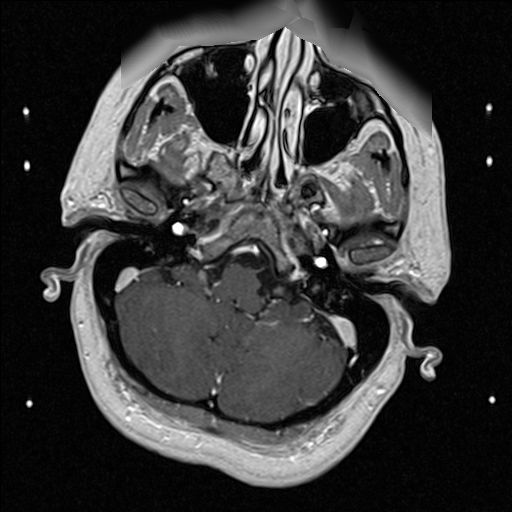
MRI through the posterior fossa, axial plane, 1.5 T. 56-year-old woman; planning study for stereotactic radiosurgery. Anterior is up and the patient's left is on the viewer's right.
Post-gadolinium T1-weighted, slice 30 of 120 (counted upward, 1.5 mm apart).
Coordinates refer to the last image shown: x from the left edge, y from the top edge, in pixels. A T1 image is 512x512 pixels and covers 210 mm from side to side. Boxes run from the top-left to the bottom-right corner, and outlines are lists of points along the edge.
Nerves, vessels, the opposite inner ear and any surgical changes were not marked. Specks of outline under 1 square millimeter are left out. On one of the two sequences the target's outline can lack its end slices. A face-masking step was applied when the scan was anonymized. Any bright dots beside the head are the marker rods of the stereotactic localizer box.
On the patient's left side there is a vestibular schwannoma: box x1=275, y1=287, x2=283, y2=293. On this slice it is 3.4 mm along its longest axis and 2.8 mm across. The tumor's outline begins on this slice and continues upward.
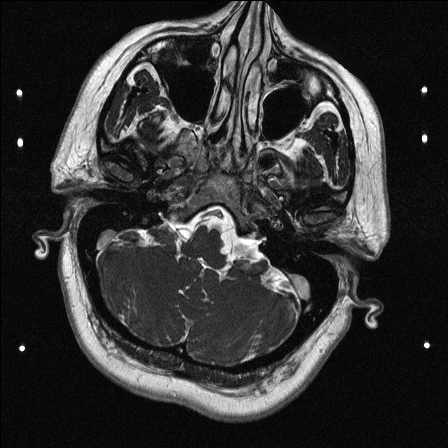
CISS, slice 34 of 80 (counted upward, 1.5 mm apart).
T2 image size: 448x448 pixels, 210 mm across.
Tumor: box x1=234, y1=245, x2=251, y2=258. On this slice it is 8.2 mm along its longest axis and 5.8 mm across.
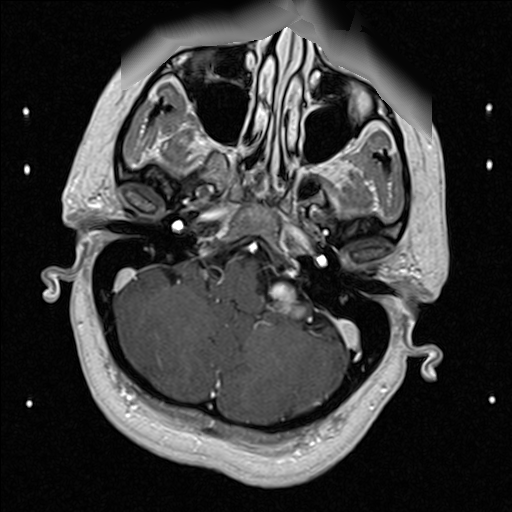
Nearly the same level, post-gadolinium T1-weighted, slice 31/120.
Tumor: box x1=270, y1=283, x2=295, y2=303. On this slice it is 11 mm along its longest axis and 7.4 mm across. It is bright after contrast.
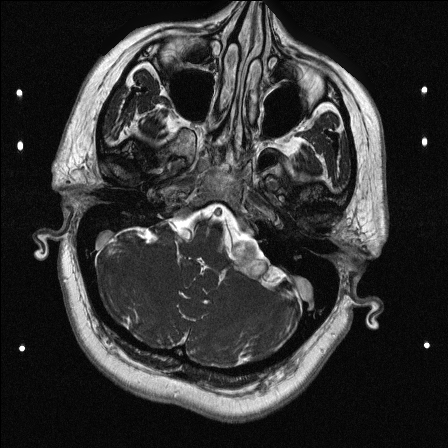
Next slice up, CISS (35 of 80).
Tumor: box x1=232, y1=241, x2=262, y2=272. On this slice it is 17 mm along its longest axis and 11 mm across.
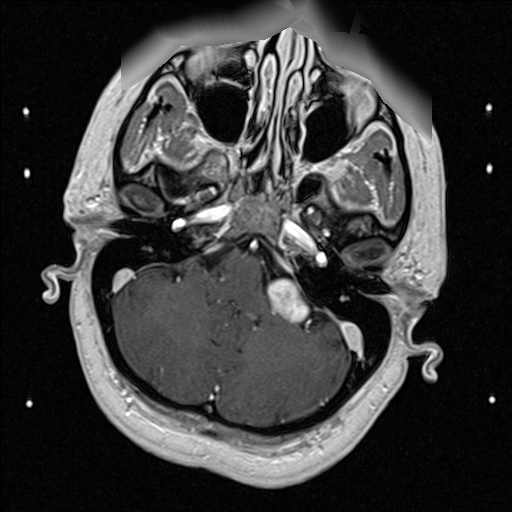
Nearly the same level, post-gadolinium T1-weighted, slice 32/120.
Tumor: box x1=268, y1=279, x2=309, y2=323. On this slice it is 20 mm along its longest axis and 13 mm across. The lesion enhances fairly homogeneously.
These levels pass through the lower part of the tumor, which is 24 mm tall in all.